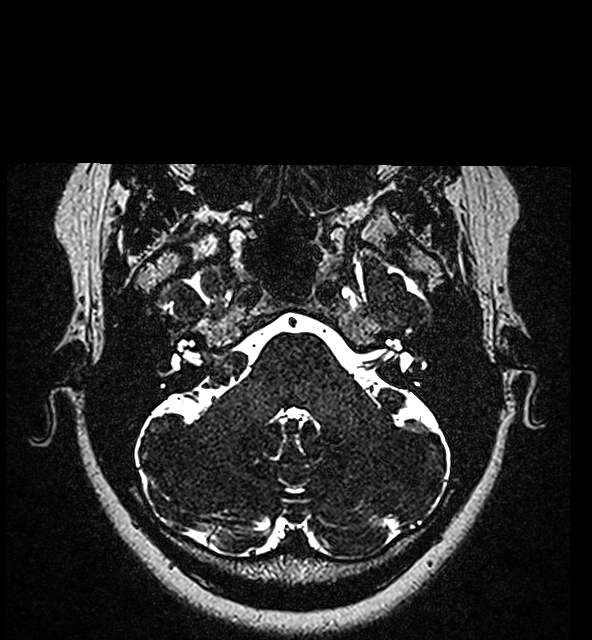
Axial 1.5 T MRI through the temporal bones and posterior fossa of a female patient; standard radiological display.
Slice 33 of 72, T2-weighted 3D SPACE (0.6 mm spacing, numbered from below).
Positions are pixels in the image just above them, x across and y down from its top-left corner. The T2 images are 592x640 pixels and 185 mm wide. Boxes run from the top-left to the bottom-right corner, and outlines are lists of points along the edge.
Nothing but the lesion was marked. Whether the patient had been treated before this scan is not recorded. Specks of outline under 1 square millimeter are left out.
There is a right-sided vestibular schwannoma, box left=201, top=351, right=247, bottom=387. Longest in-plane diameter 15 mm, perpendicular width 12 mm. Compared with the bright fluid it appears gray.
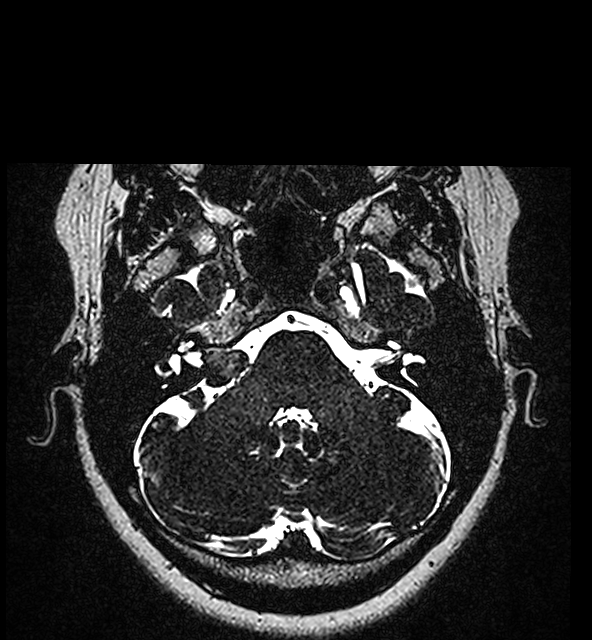
1.2 mm higher: slice 35/72.
Tumor: box left=202, top=348, right=249, bottom=387. Longest in-plane diameter 16 mm, perpendicular width 14 mm. It is darker than the cerebrospinal fluid.
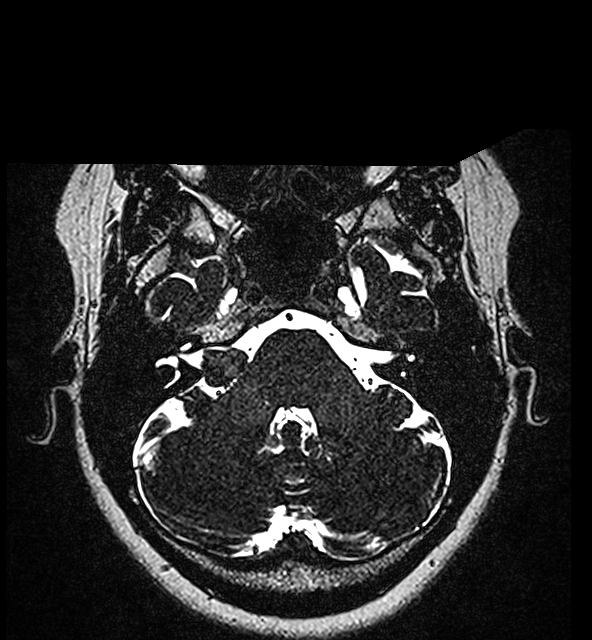
1.2 mm higher: slice 37/72.
Tumor: box left=201, top=346, right=248, bottom=387. Longest in-plane diameter 16 mm, perpendicular width 14 mm.
These levels pass through the lower part of the tumor, which is 12 mm tall in all.